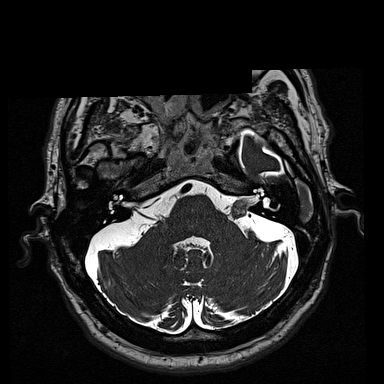
Routine MRI of the internal auditory meatuses and cerebellopontine angles, axial plane, 3 T, male patient. The patient's left is on the viewer's right.
T2-weighted 3D SPACE image, slice 17/60 from the bottom; slice spacing 0.5 mm.
FINDINGS:
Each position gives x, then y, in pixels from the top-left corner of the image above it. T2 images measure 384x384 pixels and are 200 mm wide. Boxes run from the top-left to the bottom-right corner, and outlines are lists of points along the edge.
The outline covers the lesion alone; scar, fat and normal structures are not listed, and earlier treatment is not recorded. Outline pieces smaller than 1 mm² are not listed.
Left vestibular schwannoma (acoustic neuroma): outline (250 200), (239 199), (239 200), (234 201), (233 205), (231 206), (231 215), (232 215), (232 217), (234 217), (235 219), (240 219), (240 218), (246 216), (249 207), (252 206), (252 202). On this slice it is 13 mm along its longest axis and 9.9 mm across. Compared with the bright fluid it appears gray.
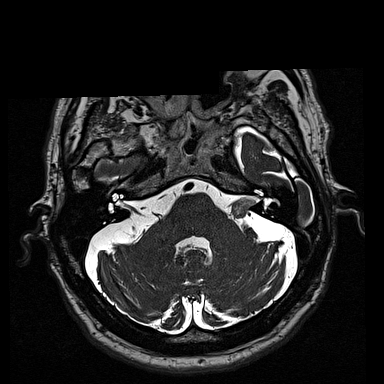
Slice 19 of 60, 1 mm higher.
Tumor: outline (256 200), (251 199), (251 198), (240 198), (239 200), (235 201), (232 204), (232 215), (235 218), (243 218), (246 215), (246 213), (248 212), (248 210), (255 205). On this slice it is 15 mm along its longest axis and 9.6 mm across. Its signal is lower than that of CSF on this sequence.
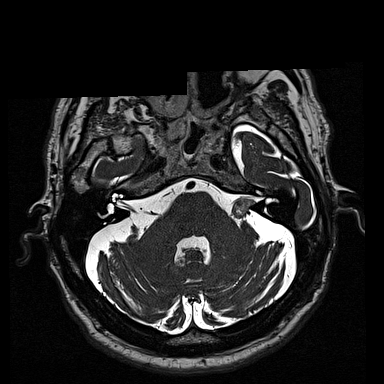
Slice 21 of 60, 1 mm higher.
Tumor: outline (255 201), (252 199), (246 199), (246 198), (237 199), (234 202), (233 208), (232 208), (233 216), (236 219), (245 218), (247 212), (250 210), (250 208), (253 205), (255 205). On this slice it is 14 mm along its longest axis and 10 mm across.
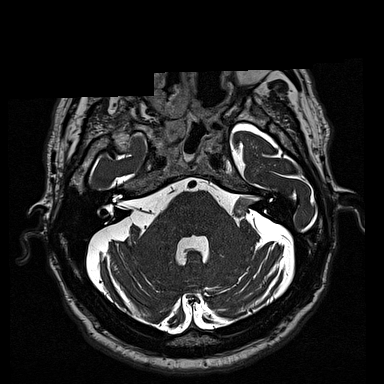
Slice 23 of 60, 1 mm higher.
Tumor: outline (254 200), (249 200), (249 199), (246 199), (245 197), (238 198), (235 202), (234 209), (233 209), (234 216), (236 218), (241 218), (242 216), (245 216), (245 213), (247 211), (247 207), (249 205), (251 205), (254 202). On this slice it is 13 mm along its longest axis and 9.5 mm across. It is darker than the cerebrospinal fluid.
Summary:
These levels pass through the middle part of the tumor, which is 9 mm tall in all.